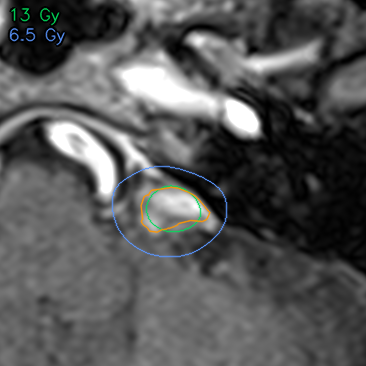
Close-up axial MR images (50 mm field) with the lines of a single-session Gamma Knife plan; 62-year-old woman, patient's left on the viewer's right.
Contrast-enhanced T1-weighted, lower part of the target.
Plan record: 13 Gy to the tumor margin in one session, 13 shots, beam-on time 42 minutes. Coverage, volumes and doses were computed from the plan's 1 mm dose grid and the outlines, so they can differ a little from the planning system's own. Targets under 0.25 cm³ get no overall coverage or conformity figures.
The orange line is the outline of the target, a left vestibular schwannoma (acoustic neuroma). The green line is the prescription isodose, 13 Gy, and the blue line is half of it, 6.5 Gy. The prescription line covers about 82% of the target on this slice.
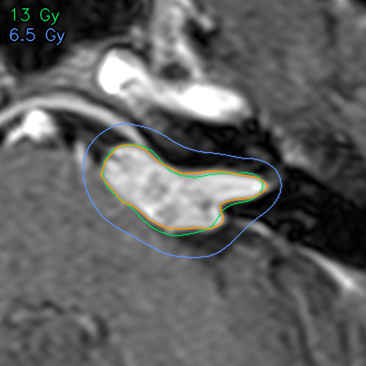
Contrast-enhanced T1-weighted, largest cross-section of the target.
The prescription line covers about 97% of the target on this slice.
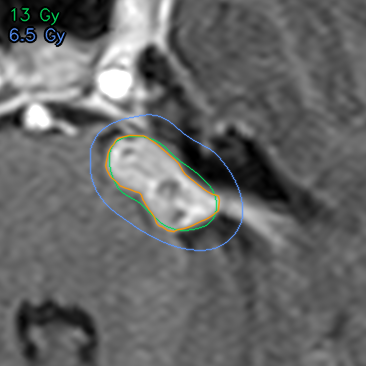
Upper level, contrast-enhanced T1-weighted.
The prescription line covers about 97% of the target on this slice.
The 13 Gy line is the 59% isodose (maximum about 22 Gy). It encloses 1.4 cm³ and covers about 94% of the 1.3 cm³ target, with selectivity near 0.87, a Paddick index near 0.82 and a gradient index near 2.8.